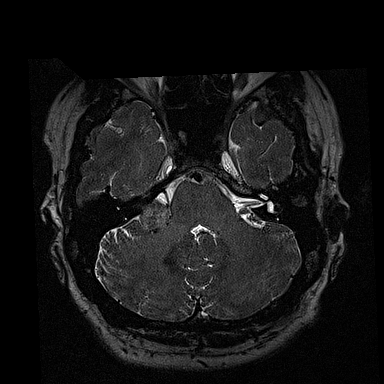
Axial 3 T MRI through the temporal bones and posterior fossa of a male patient; standard radiological display.
Slice 35 of 60, T2-weighted 3D SPACE (0.5 mm spacing, numbered from below).
FINDINGS:
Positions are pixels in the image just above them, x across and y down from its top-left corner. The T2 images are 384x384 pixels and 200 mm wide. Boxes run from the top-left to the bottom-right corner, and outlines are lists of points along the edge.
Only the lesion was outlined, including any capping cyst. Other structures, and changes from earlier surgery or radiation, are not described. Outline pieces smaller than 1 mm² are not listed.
On the patient's right side there is a vestibular schwannoma: box {"left": 140, "top": 201, "right": 168, "bottom": 230}. It measures 16 x 14 mm on this slice (longest diameter and the width at right angles to it). It is darker than the cerebrospinal fluid.
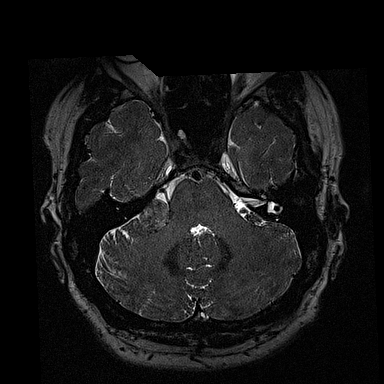
Slice 37 of 60, 1 mm higher.
Schwannoma, box {"left": 140, "top": 199, "right": 169, "bottom": 229}. It measures 17 x 14 mm on this slice (longest diameter and the width at right angles to it). It is darker than the cerebrospinal fluid.
Summary:
These levels pass through the middle part of a right vestibular schwannoma that spans 16 mm from bottom to top.